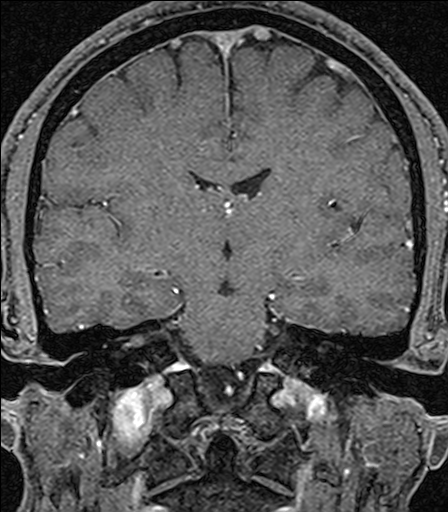
Routine MRI of the internal auditory meatuses and cerebellopontine angles, coronal plane, 1.5 T, male patient. The patient's left is on the viewer's right.
Post-gadolinium T1-weighted, slice 11 of 30 (counted from the front, 1 mm apart).
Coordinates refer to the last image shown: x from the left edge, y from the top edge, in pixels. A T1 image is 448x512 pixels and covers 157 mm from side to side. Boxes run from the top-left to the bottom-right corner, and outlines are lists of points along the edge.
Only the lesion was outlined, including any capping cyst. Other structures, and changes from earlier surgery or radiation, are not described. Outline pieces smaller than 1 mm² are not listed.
Vestibular schwannoma on the right, box [123, 336, 146, 347]. It measures 8.4 x 4.4 mm on this slice (longest diameter and the width at right angles to it). This slice clips the front edge of the tumor.
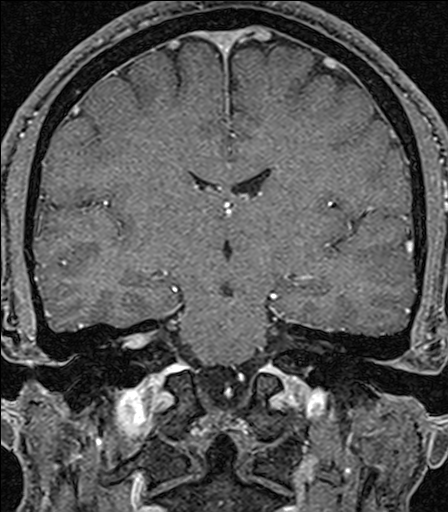
Slice 12 of 30.
Schwannoma, outline (158, 331), (134, 333), (120, 340), (122, 341), (122, 346), (126, 346), (131, 350), (139, 350), (141, 347), (147, 345), (148, 342), (152, 340), (152, 335), (158, 334). It measures 14 x 6.2 mm on this slice (longest diameter and the width at right angles to it). It is bright after contrast.
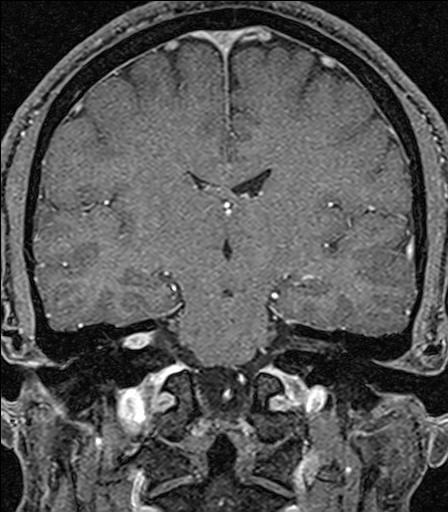
Slice 13 of 30.
Schwannoma, outline (157, 331), (136, 332), (132, 335), (129, 335), (128, 337), (125, 337), (123, 339), (125, 341), (124, 346), (126, 346), (130, 350), (141, 350), (145, 346), (152, 343), (153, 335). It measures 13 x 6.5 mm on this slice (longest diameter and the width at right angles to it). The lesion enhances.
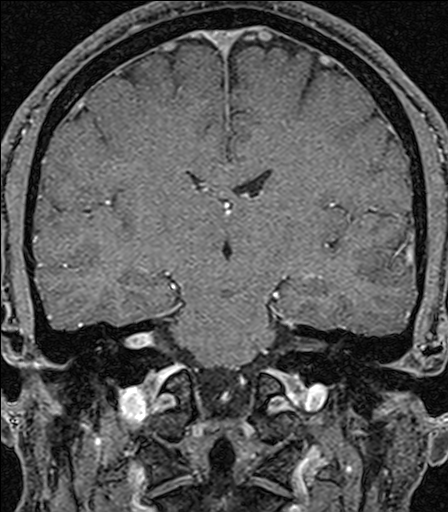
Slice 14 of 30.
Schwannoma, outline (155, 331), (137, 332), (131, 337), (125, 339), (126, 341), (125, 346), (131, 348), (132, 350), (140, 350), (142, 347), (155, 346), (153, 344), (154, 341), (153, 334), (155, 333). It measures 12 x 7.2 mm on this slice (longest diameter and the width at right angles to it).
Largest coronal size 14 x 6.2 mm, anteroposterior extent 8 mm, volume 0.23 cm³ (from the outlines on all slices).